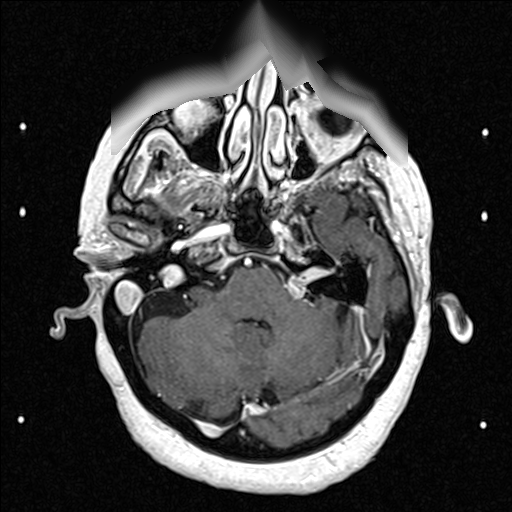
Stereotactic planning MRI (1.5 T), axial, 78-year-old female patient. Standard radiological display.
T1-weighted with contrast, slice 38 of 120 (counted upward, 1.5 mm apart).
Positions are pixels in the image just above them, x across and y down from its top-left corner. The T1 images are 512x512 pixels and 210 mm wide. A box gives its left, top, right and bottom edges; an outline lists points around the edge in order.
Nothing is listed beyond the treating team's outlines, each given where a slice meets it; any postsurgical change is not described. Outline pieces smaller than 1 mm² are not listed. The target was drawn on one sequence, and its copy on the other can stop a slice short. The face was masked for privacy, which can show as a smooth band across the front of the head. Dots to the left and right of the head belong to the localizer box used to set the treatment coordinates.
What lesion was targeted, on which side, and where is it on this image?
Left vestibular schwannoma: outline (x=291, y=296), (x=289, y=292), (x=287, y=283), (x=292, y=275), (x=299, y=274), (x=313, y=267), (x=321, y=268), (x=328, y=272), (x=327, y=275), (x=307, y=284), (x=302, y=298), (x=299, y=300), (x=294, y=299). On this slice it is 18 mm along its longest axis and 10 mm across. It enhances and is brighter than brain.
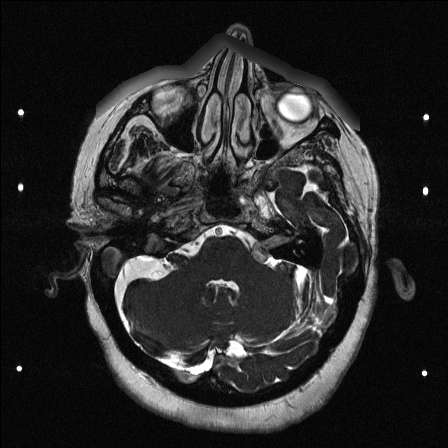
The matching heavily T2-weighted 3D CISS slice (29 of 80).
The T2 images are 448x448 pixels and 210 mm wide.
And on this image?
Schwannoma, outline (x=288, y=239), (x=287, y=242), (x=269, y=250), (x=266, y=262), (x=263, y=263), (x=259, y=263), (x=255, y=260), (x=254, y=257), (x=253, y=249), (x=257, y=242), (x=262, y=241), (x=275, y=235), (x=282, y=236). On this slice it is 18 mm along its longest axis and 10 mm across. It is darker than the cerebrospinal fluid.
This level passes through the middle part of the tumor, which is 9 mm tall in all.